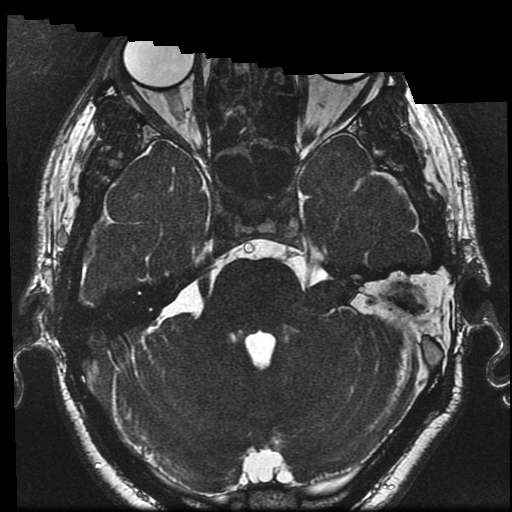
Axial 1.5 T MRI through the temporal bones and posterior fossa of a male patient; standard radiological display.
FIESTA, slice 39 of 64 (counted upward, 0.5 mm apart).
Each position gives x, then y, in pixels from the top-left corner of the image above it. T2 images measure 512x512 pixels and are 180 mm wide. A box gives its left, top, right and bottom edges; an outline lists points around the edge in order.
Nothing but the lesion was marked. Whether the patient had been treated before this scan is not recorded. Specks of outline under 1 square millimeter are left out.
On the patient's left side there is an acoustic neuroma (vestibular schwannoma): outline (357 286), (353 282), (346 282), (343 284), (337 279), (327 279), (314 285), (304 294), (305 304), (309 309), (312 309), (317 313), (324 313), (330 308), (348 304), (356 295). It measures 19 x 11 mm on this slice (longest diameter and the width at right angles to it). It is darker than the cerebrospinal fluid.
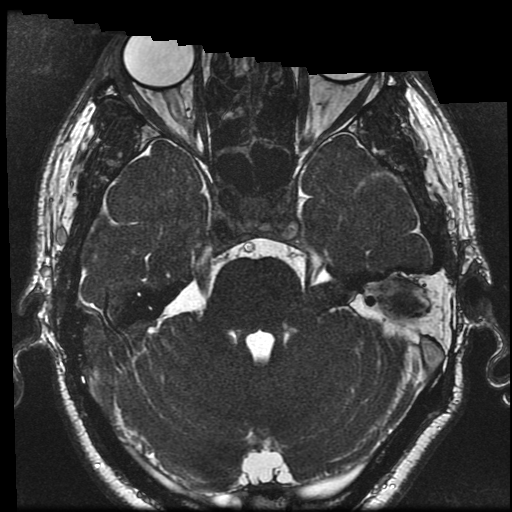
1 mm higher: slice 41/64.
Schwannoma, outline (352 290), (349 290), (338 279), (331 279), (328 282), (310 286), (309 292), (306 296), (306 306), (314 316), (320 316), (330 307), (345 304), (348 300), (350 300). It measures 17 x 11 mm on this slice (longest diameter and the width at right angles to it). Its signal is lower than that of CSF on this sequence.
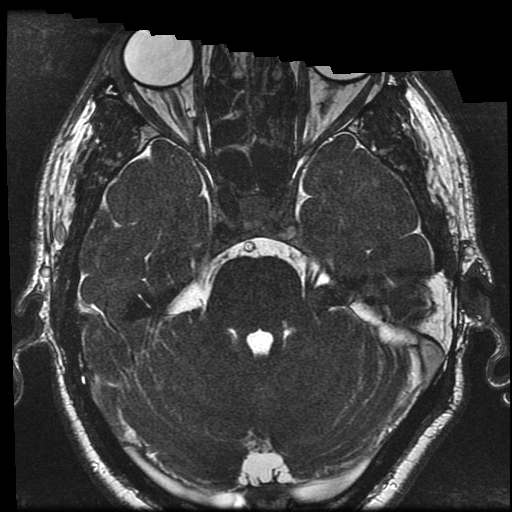
1 mm higher: slice 43/64.
Schwannoma, outline (356 292), (353 289), (347 289), (343 287), (337 281), (331 281), (327 286), (316 286), (309 293), (311 309), (316 313), (320 313), (322 310), (326 310), (330 305), (349 304), (355 298). It measures 17 x 10 mm on this slice (longest diameter and the width at right angles to it). Its signal is lower than that of CSF on this sequence.
These levels pass through the upper part of a left acoustic neuroma (vestibular schwannoma) that spans 16 mm from bottom to top.